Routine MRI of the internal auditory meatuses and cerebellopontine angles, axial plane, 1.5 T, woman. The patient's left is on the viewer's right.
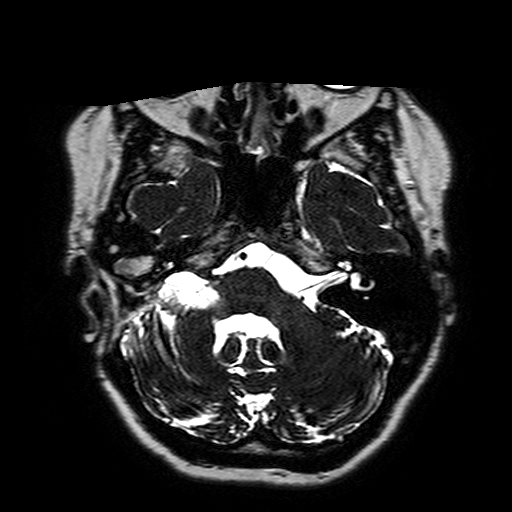
Slice 39 of 72, T2-weighted 3D DRIVE (0.6 mm spacing, numbered from below).
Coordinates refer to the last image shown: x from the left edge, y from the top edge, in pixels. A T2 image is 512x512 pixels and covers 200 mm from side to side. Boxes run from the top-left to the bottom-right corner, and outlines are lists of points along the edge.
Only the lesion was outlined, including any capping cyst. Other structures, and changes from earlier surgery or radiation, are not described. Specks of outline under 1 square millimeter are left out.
There is a right-sided vestibular schwannoma, box (x1=198 y1=270 x2=219 y2=281). Longest in-plane diameter 8.6 mm, perpendicular width 4 mm.
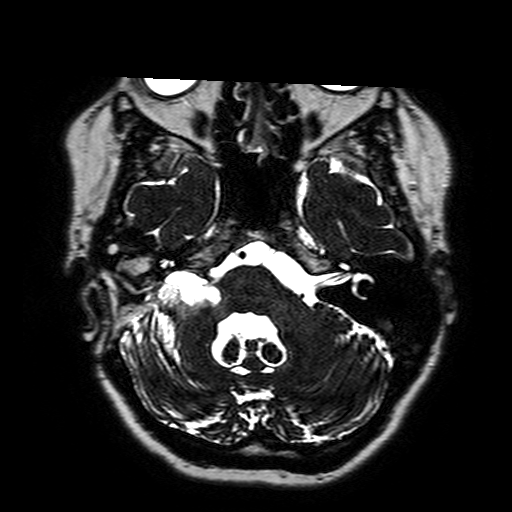
Slice 41 of 72.
Schwannoma, box (x1=197 y1=270 x2=213 y2=281). Longest in-plane diameter 6.9 mm, perpendicular width 3.8 mm.
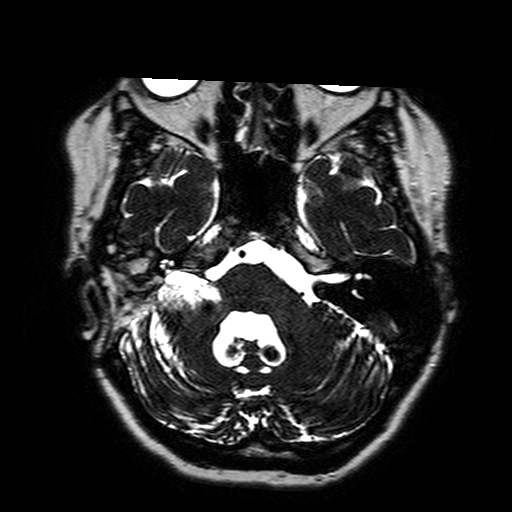
Slice 43 of 72.
Schwannoma, box (x1=190 y1=271 x2=207 y2=279). Longest in-plane diameter 7.1 mm, perpendicular width 2.8 mm.
These levels pass through the upper part of the tumor, which is 7.2 mm tall in all.